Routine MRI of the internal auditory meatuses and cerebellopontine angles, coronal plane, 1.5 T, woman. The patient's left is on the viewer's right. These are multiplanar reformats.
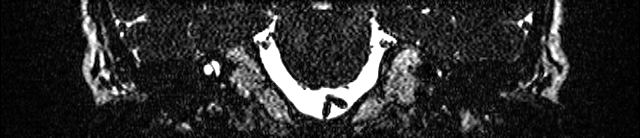
Slice 21 of 68, T2-weighted (0.4 mm spacing, numbered from anterior to posterior).
FINDINGS:
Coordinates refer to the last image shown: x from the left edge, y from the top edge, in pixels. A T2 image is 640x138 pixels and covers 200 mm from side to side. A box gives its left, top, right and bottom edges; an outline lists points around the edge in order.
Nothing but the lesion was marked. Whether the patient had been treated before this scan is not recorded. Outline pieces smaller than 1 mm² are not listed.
On the patient's left side there is an acoustic neuroma (vestibular schwannoma): box (x1=422 y1=54 x2=428 y2=56). On this slice it is 1.9 mm along its longest axis and 1.1 mm across. This is the most anterior slice with a tumor outline.
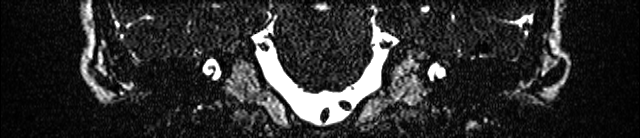
Slice 24 of 68.
The tumor on this image: box (x1=416 y1=52 x2=436 y2=59). On this slice it is 6.4 mm along its longest axis and 3 mm across.
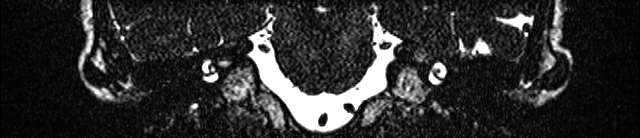
Slice 27 of 68.
The tumor on this image: outline (411,56), (411,59), (413,59), (414,62), (425,64), (427,69), (430,69), (431,64), (433,64), (435,60), (447,61), (446,54), (442,52), (435,52), (433,49), (424,49), (422,47), (416,49), (413,56). On this slice it is 11 mm along its longest axis and 6.6 mm across.
IMPRESSION:
These levels pass through the front part of the tumor, which measures 13 mm from front to back in all.